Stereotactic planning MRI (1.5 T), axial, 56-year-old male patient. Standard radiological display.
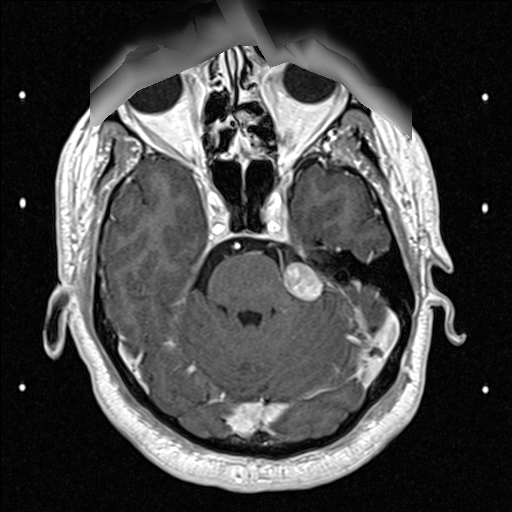
Slice 38 of 120, contrast-enhanced T1-weighted 3D gradient-echo (1.5 mm spacing, numbered from below).
Findings:
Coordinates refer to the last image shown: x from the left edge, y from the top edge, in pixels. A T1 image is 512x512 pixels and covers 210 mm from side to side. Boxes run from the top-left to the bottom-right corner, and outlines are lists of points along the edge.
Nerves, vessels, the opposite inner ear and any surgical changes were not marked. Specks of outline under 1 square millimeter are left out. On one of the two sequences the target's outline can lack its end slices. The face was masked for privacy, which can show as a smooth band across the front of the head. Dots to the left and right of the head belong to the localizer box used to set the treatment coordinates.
There is a left-sided vestibular schwannoma (acoustic neuroma), box {"left": 285, "top": 263, "right": 324, "bottom": 301}. Longest in-plane diameter 18 mm, perpendicular width 13 mm. Enhancement is strong and mostly uniform.
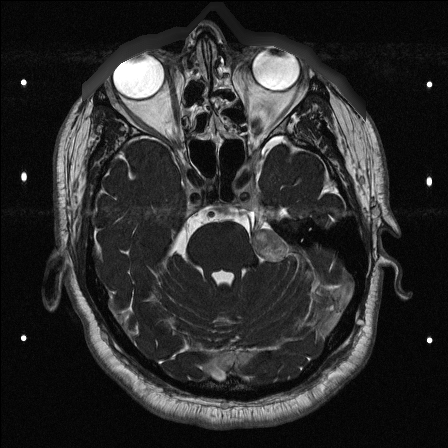
Thin-slice T2-weighted CISS image at about the same level (slice 40 of 80).
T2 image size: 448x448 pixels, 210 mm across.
The tumor on this image: box {"left": 254, "top": 229, "right": 288, "bottom": 262}. Longest in-plane diameter 18 mm, perpendicular width 13 mm. Its signal is lower than that of CSF on this sequence.
IMPRESSION:
This level passes through the upper part of a left vestibular schwannoma (acoustic neuroma) that spans 18 mm from bottom to top.